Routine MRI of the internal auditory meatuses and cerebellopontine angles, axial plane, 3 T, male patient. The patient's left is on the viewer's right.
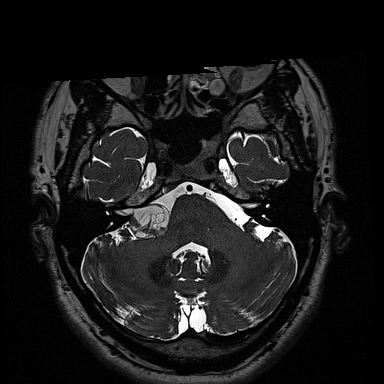
T2-weighted 3D SPACE image, slice 33/60 from the bottom; slice spacing 0.5 mm.
Findings:
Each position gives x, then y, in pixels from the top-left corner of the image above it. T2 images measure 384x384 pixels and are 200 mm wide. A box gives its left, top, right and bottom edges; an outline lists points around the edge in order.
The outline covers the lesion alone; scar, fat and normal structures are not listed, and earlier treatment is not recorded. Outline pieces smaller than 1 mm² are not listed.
Right vestibular schwannoma: box {"x1": 121, "y1": 204, "x2": 171, "y2": 241}. On this slice it is 27 mm along its longest axis and 22 mm across. It is darker than the cerebrospinal fluid.
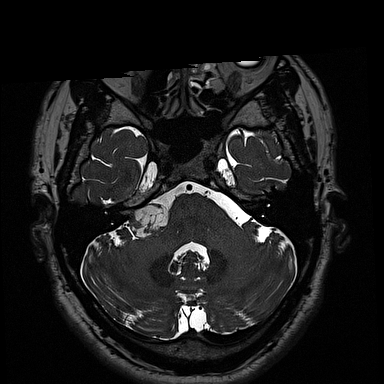
Slice 35 of 60, 1 mm higher.
Schwannoma, box {"x1": 120, "y1": 203, "x2": 169, "y2": 239}. On this slice it is 26 mm along its longest axis and 20 mm across. It is darker than the cerebrospinal fluid.
IMPRESSION:
These levels pass through the middle part of the tumor, which is 20 mm tall in all.